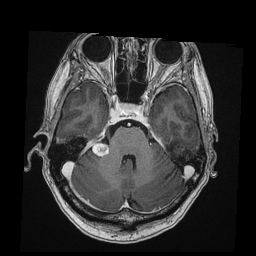
Routine MRI of the internal auditory meatuses and cerebellopontine angles, axial plane, 1.5 T, female patient. The patient's left is on the viewer's right.
Contrast-enhanced T1-weighted image, slice 38/116 from the bottom; slice spacing 1.5 mm.
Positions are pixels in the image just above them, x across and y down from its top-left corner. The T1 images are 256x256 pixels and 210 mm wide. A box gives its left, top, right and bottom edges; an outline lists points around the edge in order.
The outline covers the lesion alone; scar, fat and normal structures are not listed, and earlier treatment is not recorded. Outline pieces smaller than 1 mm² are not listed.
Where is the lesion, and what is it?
Right acoustic neuroma (vestibular schwannoma): outline (92,146), (93,153), (98,157), (106,156), (109,153), (108,145), (106,145), (106,144), (95,143). Longest in-plane diameter 15 mm, perpendicular width 12 mm. The lesion enhances.
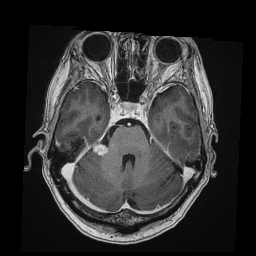
Slice 39 of 116.
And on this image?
Tumor: outline (93,146), (93,153), (96,153), (96,155), (98,155), (98,156), (104,156), (109,151), (109,148), (106,147), (106,145), (103,145), (103,144), (96,144). Longest in-plane diameter 14 mm, perpendicular width 11 mm. The lesion enhances fairly homogeneously.
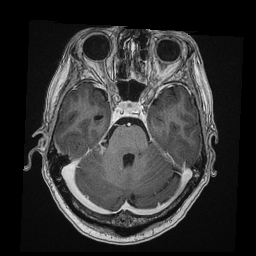
Slice 40 of 116.
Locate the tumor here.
Tumor: outline (100,146), (99,154), (103,155), (106,148), (104,146). Longest in-plane diameter 7.9 mm, perpendicular width 5.7 mm. This is the highest slice with a tumor outline.
These levels pass through the upper part of the tumor, which is 18 mm tall in all.